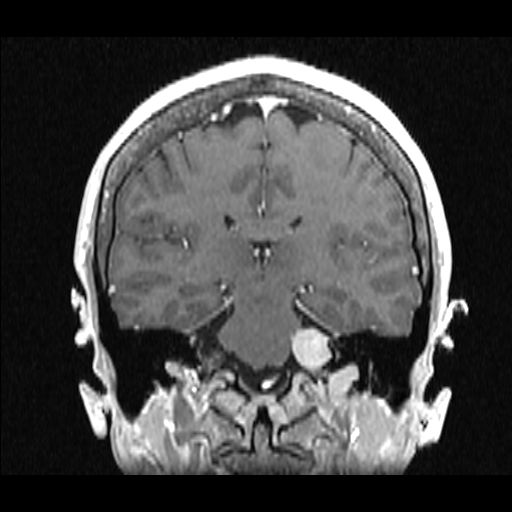
Routine MRI of the internal auditory meatuses and cerebellopontine angles, coronal plane, 1.5 T, woman. The patient's left is on the viewer's right. The slices were reformatted from a 3D acquisition.
Contrast-enhanced T1-weighted, slice 30 of 50 (counted from the front, 1 mm apart).
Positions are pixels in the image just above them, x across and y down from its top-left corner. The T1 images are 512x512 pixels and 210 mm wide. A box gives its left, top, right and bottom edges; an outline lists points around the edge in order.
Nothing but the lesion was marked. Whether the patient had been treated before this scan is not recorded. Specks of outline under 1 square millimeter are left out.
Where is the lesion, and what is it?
There is a left-sided vestibular schwannoma (acoustic neuroma), outline [296,329], [294,336], [289,338], [291,351], [295,354], [297,362], [300,362], [305,369], [320,368], [332,359], [331,349], [327,345], [329,340], [327,336], [324,336], [315,328]. On this slice it is 20 mm along its longest axis and 17 mm across. Enhancement is strong and mostly uniform.
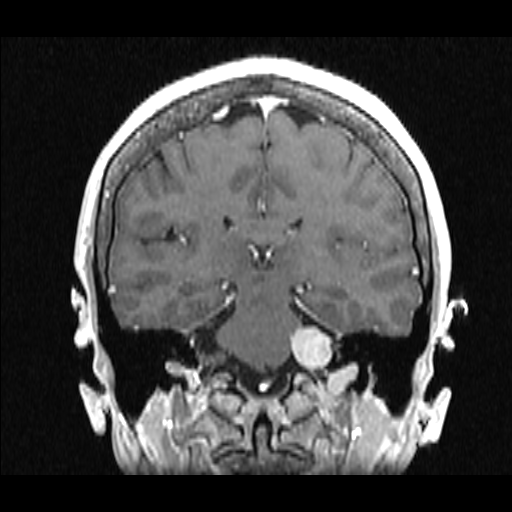
Slice 31 of 50, 1 mm further back.
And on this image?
The tumor on this image: outline [295,329], [294,336], [288,338], [288,340], [291,343], [291,351], [295,354], [297,362], [308,369], [318,369], [327,365], [333,354], [329,336], [326,336], [324,333], [320,332], [317,327], [303,326], [302,328]. On this slice it is 20 mm along its longest axis and 17 mm across. The lesion enhances fairly homogeneously.
These levels pass through the middle part of a left vestibular schwannoma (acoustic neuroma) that spans 18 mm from front to back.